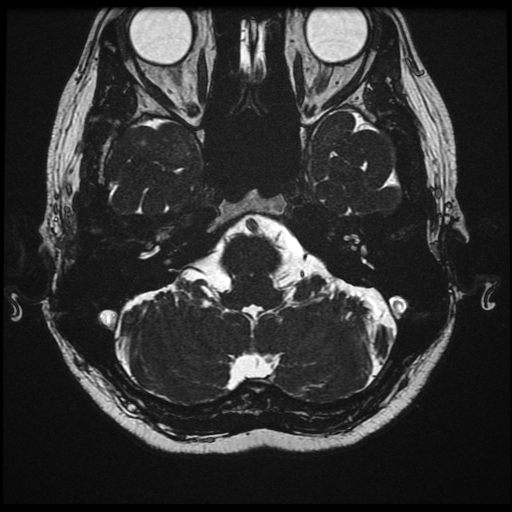
Routine clinical MRI of the inner ear region (axial, 1.5 T), woman; right side of the patient on the left.
FIESTA image, slice 30/64 from the bottom; slice spacing 0.5 mm.
FINDINGS:
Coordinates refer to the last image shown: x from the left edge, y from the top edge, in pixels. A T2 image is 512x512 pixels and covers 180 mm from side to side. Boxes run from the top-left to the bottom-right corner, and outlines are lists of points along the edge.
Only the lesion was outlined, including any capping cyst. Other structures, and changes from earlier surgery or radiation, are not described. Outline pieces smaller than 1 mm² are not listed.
Left vestibular schwannoma (acoustic neuroma): box [341, 244, 350, 251]. On this slice it is 3.9 mm along its longest axis and 2.9 mm across. The tumor's outline begins on this slice and continues upward.
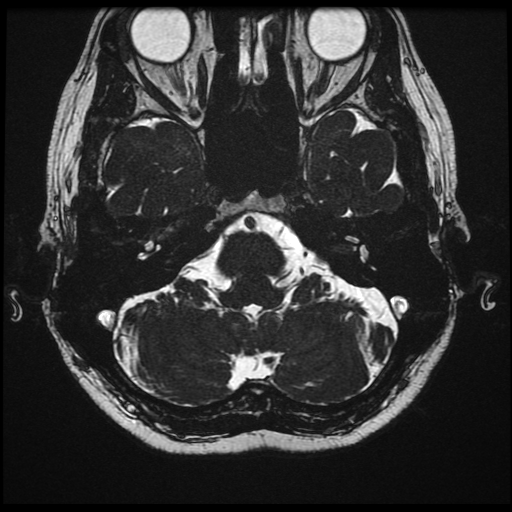
Slice 32 of 64.
Tumor: box [329, 243, 354, 253]. On this slice it is 9 mm along its longest axis and 4.8 mm across.
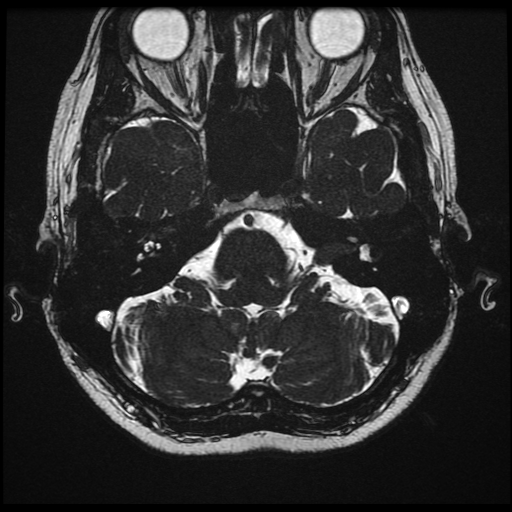
Slice 34 of 64.
Tumor: box [314, 242, 358, 264]. On this slice it is 16 mm along its longest axis and 7.3 mm across. Compared with the bright fluid it appears gray.
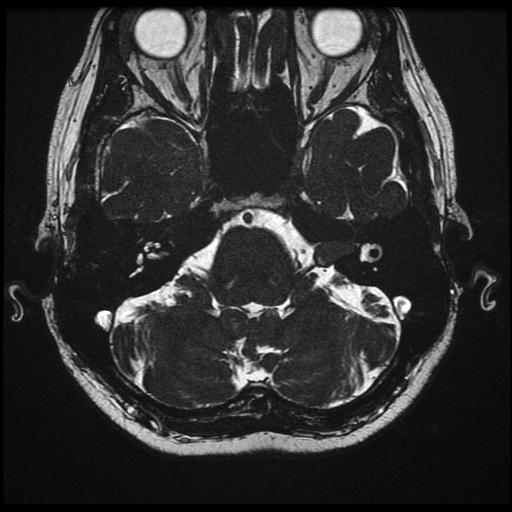
Slice 36 of 64.
Tumor: box [313, 241, 357, 268]. On this slice it is 16 mm along its longest axis and 9.6 mm across.
IMPRESSION:
These levels pass through the lower part of a left vestibular schwannoma (acoustic neuroma) that spans 7 mm from bottom to top.